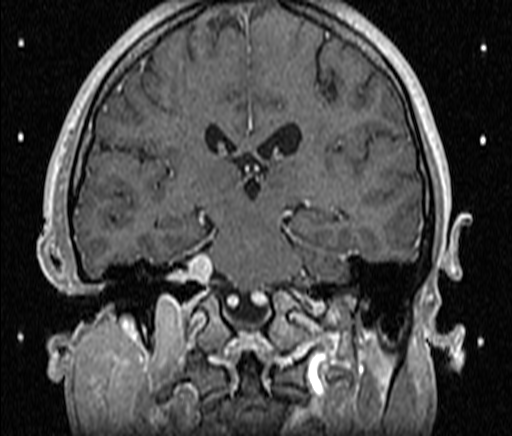
Coronal reformats of a 1.5 T MRI of the head in a 55-year-old man, acquired in the axial plane for Gamma Knife radiosurgery planning. The head is up and the patient's right is on the left of the image.
Contrast-enhanced T1-weighted 3D gradient-echo, coronal plane 1 of 3, front to back.
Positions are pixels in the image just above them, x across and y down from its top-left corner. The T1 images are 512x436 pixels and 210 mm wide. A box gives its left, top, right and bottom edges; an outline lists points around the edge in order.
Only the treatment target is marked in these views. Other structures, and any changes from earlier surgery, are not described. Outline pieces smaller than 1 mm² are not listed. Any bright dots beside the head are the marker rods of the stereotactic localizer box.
Right vestibular schwannoma: box {"left": 168, "top": 254, "right": 213, "bottom": 284}. Transverse 18 mm, craniocaudal 12 mm in this plane. The lesion enhances fairly homogeneously.
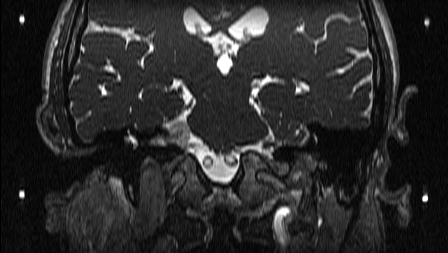
The same plane, thin-slice T2-weighted CISS.
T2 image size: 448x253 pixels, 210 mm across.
Tumor: box {"left": 151, "top": 122, "right": 190, "bottom": 148}. Transverse 18 mm, craniocaudal 12 mm in this plane. It is darker than the cerebrospinal fluid.
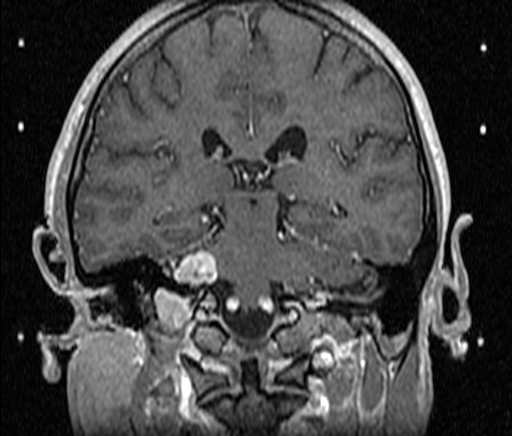
Contrast-enhanced T1-weighted 3D gradient-echo, coronal plane 2 of 3, front to back.
Tumor: box {"left": 174, "top": 250, "right": 218, "bottom": 287}. Transverse 18 mm, craniocaudal 15 mm in this plane. It is bright after contrast.
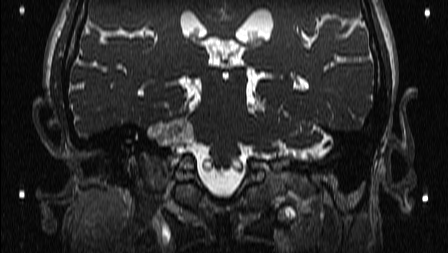
The same plane, thin-slice T2-weighted CISS.
Tumor: box {"left": 156, "top": 119, "right": 195, "bottom": 151}. Transverse 18 mm, craniocaudal 15 mm in this plane. It is darker than the cerebrospinal fluid.
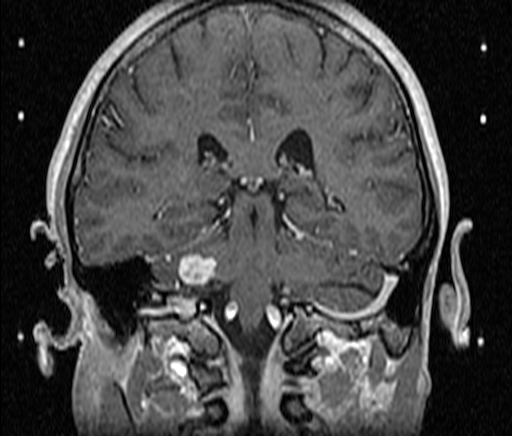
Contrast-enhanced T1-weighted 3D gradient-echo, coronal plane 3 of 3, front to back.
Tumor: box {"left": 178, "top": 255, "right": 217, "bottom": 284}. Transverse 16 mm, craniocaudal 12 mm in this plane. It is bright after contrast.
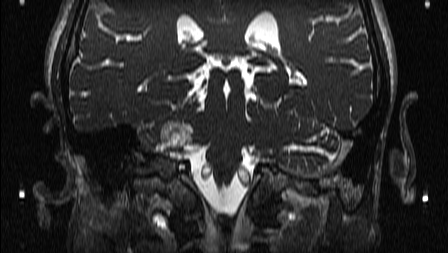
The same plane, thin-slice T2-weighted CISS.
Tumor: box {"left": 160, "top": 122, "right": 194, "bottom": 148}. Transverse 16 mm, craniocaudal 12 mm in this plane.
Overall extent on T1: 22 mm transverse, 17 mm anteroposterior, 16 mm craniocaudal. Volume 2.1 cm³.